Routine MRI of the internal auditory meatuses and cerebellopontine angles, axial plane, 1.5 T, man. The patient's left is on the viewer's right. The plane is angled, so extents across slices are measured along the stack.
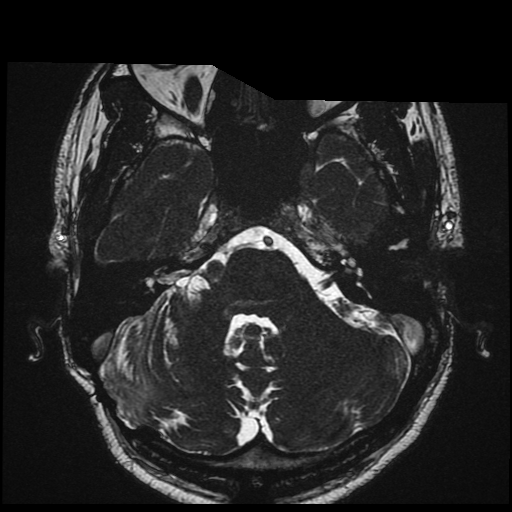
Slice 41 of 76, high-resolution T2-weighted (FIESTA) (0.5 mm spacing, numbered from below).
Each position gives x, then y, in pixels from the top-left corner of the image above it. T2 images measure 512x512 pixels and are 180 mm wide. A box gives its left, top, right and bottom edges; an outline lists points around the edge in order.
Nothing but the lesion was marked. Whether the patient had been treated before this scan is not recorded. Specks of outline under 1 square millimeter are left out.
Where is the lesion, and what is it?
There is a right-sided vestibular schwannoma, outline [221, 261], [212, 260], [210, 263], [207, 263], [206, 277], [191, 275], [190, 279], [187, 281], [187, 298], [190, 301], [190, 304], [200, 304], [199, 293], [202, 290], [209, 290], [209, 284], [211, 281], [221, 280], [223, 275], [223, 263]. Longest in-plane diameter 19 mm, perpendicular width 9.5 mm.
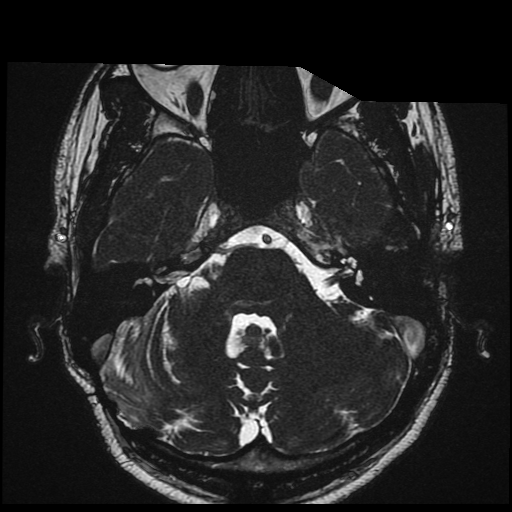
1 mm higher: slice 43/76.
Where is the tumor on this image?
Tumor: 2 parts, box left=187, top=276, right=208, bottom=290; box left=211, top=264, right=223, bottom=274.
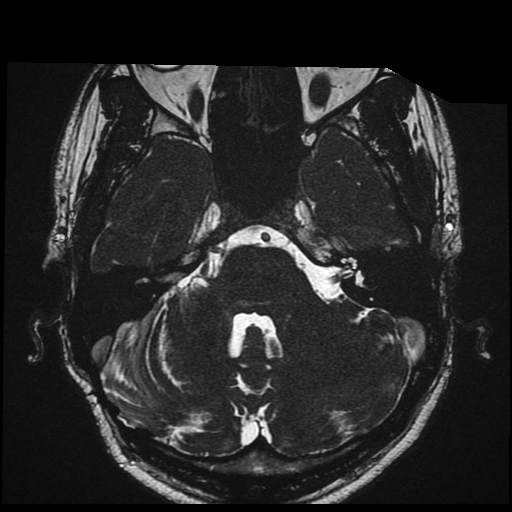
1 mm higher: slice 45/76.
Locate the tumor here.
Tumor: box left=190, top=278, right=208, bottom=289. Longest in-plane diameter 6.6 mm, perpendicular width 4.7 mm.
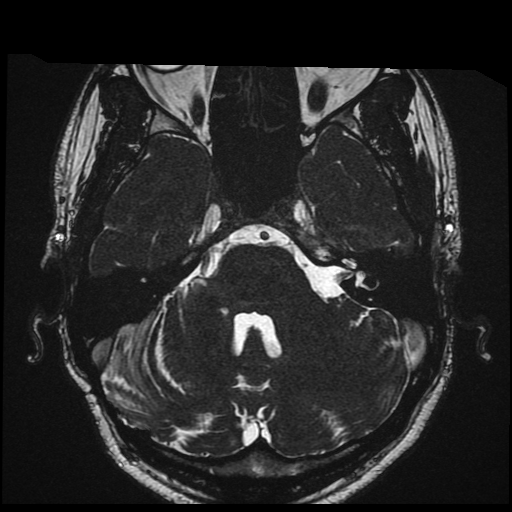
1 mm higher: slice 47/76.
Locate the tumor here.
Tumor: box left=191, top=278, right=208, bottom=287. Longest in-plane diameter 6.2 mm, perpendicular width 4.1 mm. This slice clips the upper edge of the tumor.
These levels pass through the upper part of a right vestibular schwannoma that spans 14 mm from bottom to top.